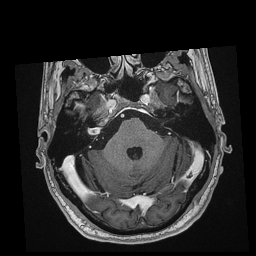
Routine MRI of the internal auditory meatuses and cerebellopontine angles, axial plane, 1.5 T, male patient. The patient's left is on the viewer's right.
Contrast-enhanced T1-weighted, slice 26 of 96 (counted upward, 1.5 mm apart).
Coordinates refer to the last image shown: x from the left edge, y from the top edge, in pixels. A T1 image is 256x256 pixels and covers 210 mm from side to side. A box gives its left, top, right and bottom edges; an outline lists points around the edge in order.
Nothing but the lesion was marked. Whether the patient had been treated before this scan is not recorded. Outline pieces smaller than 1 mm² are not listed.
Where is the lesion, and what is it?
There is a right-sided vestibular schwannoma (acoustic neuroma), outline [87,133], [90,135], [98,135], [102,128], [100,128], [100,127], [88,128]. Longest in-plane diameter 13 mm, perpendicular width 7.9 mm. It is bright after contrast.
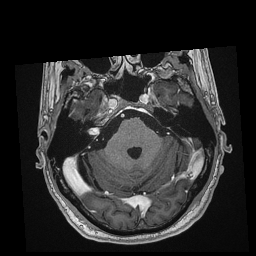
1.5 mm higher: slice 27/96.
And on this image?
Schwannoma, outline [100,128], [99,127], [90,128], [87,130], [87,133], [89,133], [89,135], [100,135]. Longest in-plane diameter 11 mm, perpendicular width 8.9 mm. It enhances and is brighter than brain.
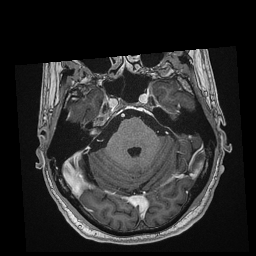
1.5 mm higher: slice 28/96.
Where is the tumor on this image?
Schwannoma, box {"left": 90, "top": 129, "right": 97, "bottom": 135}. Longest in-plane diameter 6.3 mm, perpendicular width 5.6 mm. The tumor's outline ends on this slice.
These levels pass through the upper part of the tumor, which is 7.5 mm tall in all.